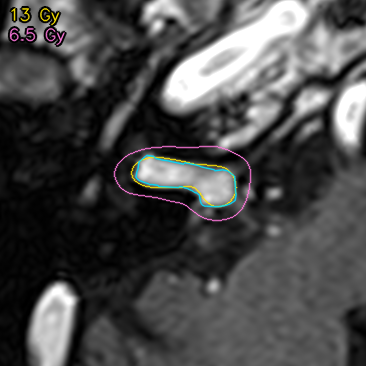
Close-up axial MR images (50 mm field) with the lines of a single-session Gamma Knife plan; 81-year-old male patient, patient's left on the viewer's right.
Lower level, post-gadolinium T1-weighted.
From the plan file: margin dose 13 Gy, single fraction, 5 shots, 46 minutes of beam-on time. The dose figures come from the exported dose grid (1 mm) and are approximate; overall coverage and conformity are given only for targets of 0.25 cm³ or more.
A right vestibular schwannoma (acoustic neuroma) is outlined in cyan. The prescription dose of 13 Gy is drawn in yellow and the 6.5 Gy isodose in pink. On this slice about 95% of the target is inside the prescription isodose.
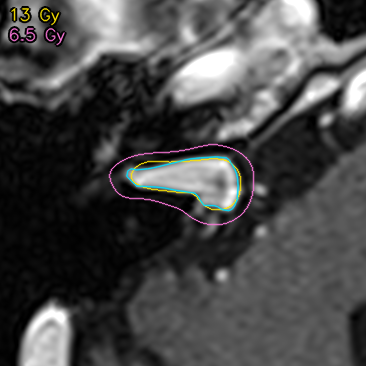
Post-gadolinium T1-weighted, largest cross-section of the target.
On this slice about 96% of the target is inside the prescription isodose.
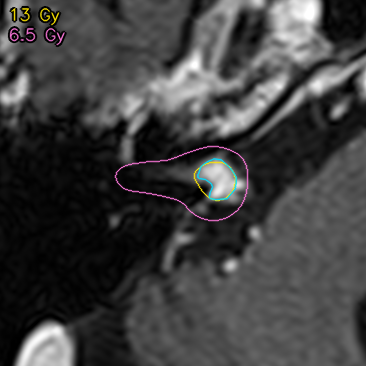
Post-gadolinium T1-weighted, upper part of the target.
On this slice about 96% of the target is inside the prescription isodose.
Target 0.27 cm³; prescription isodose volume 0.30 cm³; coverage ~94%; selectivity ~0.84; Paddick conformity index ~0.79; gradient index ~3.2; maximum dose ~27 Gy (prescription at the 48% isodose).